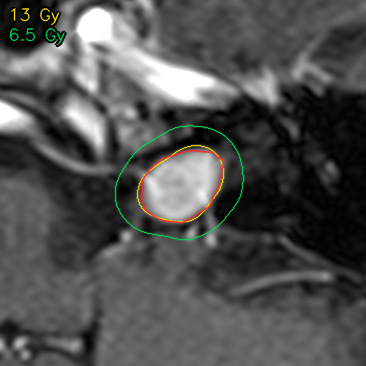
Close-up axial MR images (50 mm field) with the lines of a single-session Gamma Knife plan; 53-year-old woman, patient's left on the viewer's right.
T1-weighted with contrast, lower part of the target.
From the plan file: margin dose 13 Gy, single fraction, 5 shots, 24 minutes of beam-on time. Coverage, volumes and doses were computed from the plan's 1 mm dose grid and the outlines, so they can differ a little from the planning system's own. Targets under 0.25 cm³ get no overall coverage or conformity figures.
A left vestibular schwannoma is outlined in red. The prescription dose of 13 Gy is drawn in yellow and the 6.5 Gy isodose in green. The prescription line encloses essentially the whole target on this slice.
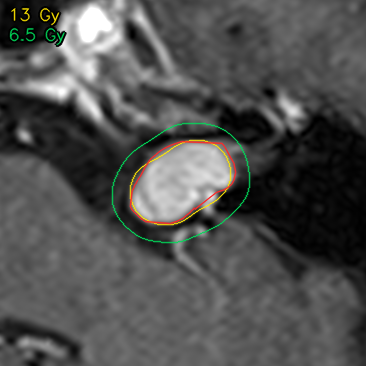
Level of the largest cross-section, T1-weighted with contrast.
The prescription line covers about 94% of the target on this slice.
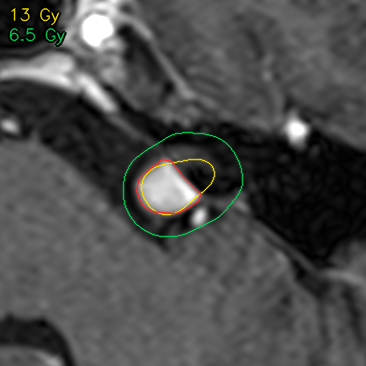
T1-weighted with contrast, upper part of the target.
The prescription line covers about 86% of the target on this slice.
The target volume is 0.76 cm³ and the prescription isodose volume is 0.82 cm³. Coverage is about 94% and selectivity about 0.86, for a Paddick conformity index of about 0.81. The gradient index is about 2.8. The maximum dose is about 24 Gy, so the prescription falls on the 54% isodose.